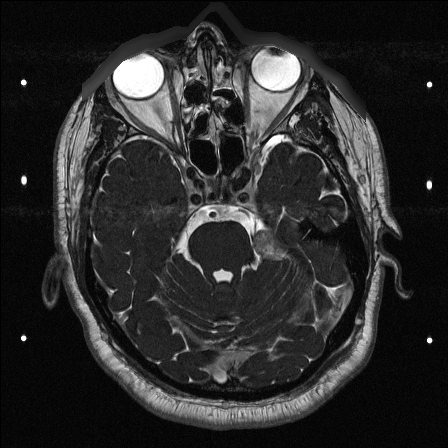
Stereotactic planning MRI (1.5 T), axial, 56-year-old male patient. Standard radiological display.
High-resolution T2-weighted (CISS) image, slice 41/80 from the bottom; slice spacing 1.5 mm.
FINDINGS:
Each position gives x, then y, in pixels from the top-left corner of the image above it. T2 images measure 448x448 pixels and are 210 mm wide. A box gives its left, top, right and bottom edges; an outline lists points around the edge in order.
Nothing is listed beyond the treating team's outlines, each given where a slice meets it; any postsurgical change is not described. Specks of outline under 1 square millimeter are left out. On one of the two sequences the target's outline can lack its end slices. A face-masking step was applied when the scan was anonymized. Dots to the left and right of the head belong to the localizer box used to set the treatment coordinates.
Left acoustic neuroma (vestibular schwannoma): box {"left": 254, "top": 231, "right": 286, "bottom": 260}. On this slice it is 17 mm along its longest axis and 12 mm across. It is darker than the cerebrospinal fluid.
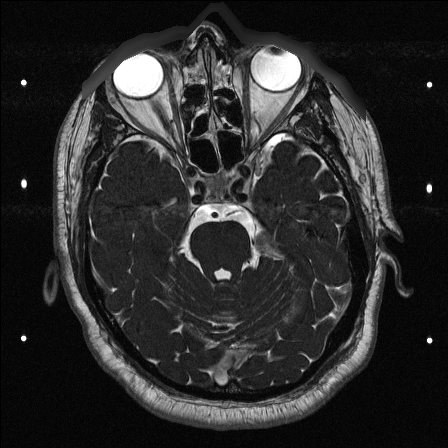
High-resolution T2-weighted (CISS), one slice higher (42/80).
The tumor on this image: box {"left": 257, "top": 234, "right": 281, "bottom": 258}. On this slice it is 13 mm along its longest axis and 8.8 mm across. It is darker than the cerebrospinal fluid.
Impression:
These levels pass through the upper part of the tumor, which is 18 mm tall in all.